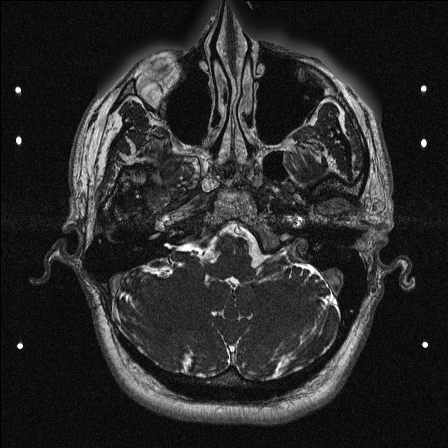
Axial MRI of the head at 1.5 T in a 47-year-old male patient, acquired for Gamma Knife radiosurgery planning. The patient's right is on the left of the image.
High-resolution T2-weighted (CISS), slice 23 of 80 (counted upward, 1 mm apart).
FINDINGS:
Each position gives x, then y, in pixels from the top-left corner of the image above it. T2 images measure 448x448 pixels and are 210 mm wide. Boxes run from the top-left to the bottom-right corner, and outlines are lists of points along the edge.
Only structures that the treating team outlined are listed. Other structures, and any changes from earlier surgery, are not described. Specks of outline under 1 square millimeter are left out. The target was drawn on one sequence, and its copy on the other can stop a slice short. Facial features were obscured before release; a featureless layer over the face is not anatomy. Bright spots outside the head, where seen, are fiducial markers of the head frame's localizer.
The tumor's outline lies higher up; there is none on this slice.
Right cochlea: box x1=149, y1=233, x2=161, y2=240.
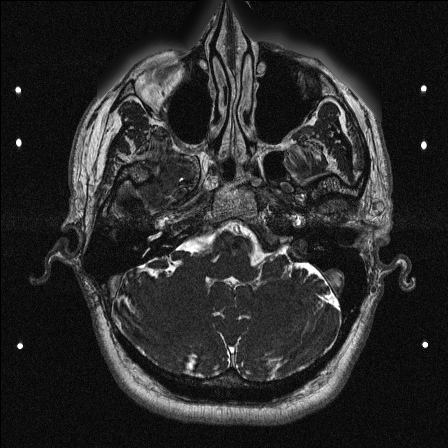
Slice 24 of 80, high-resolution T2-weighted (CISS).
The tumor's outline lies higher up; there is none on this slice.
Right cochlea: box x1=149, y1=231, x2=163, y2=241.
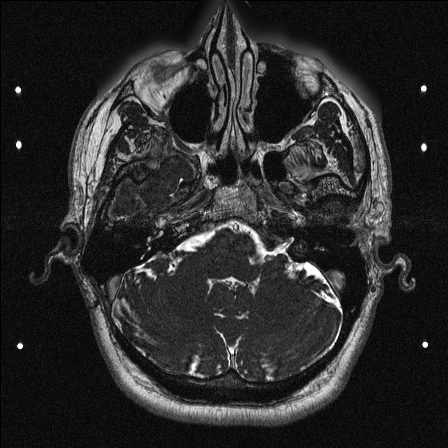
Slice 25 of 80, high-resolution T2-weighted (CISS).
Right cochlea: box x1=156, y1=230, x2=164, y2=238.
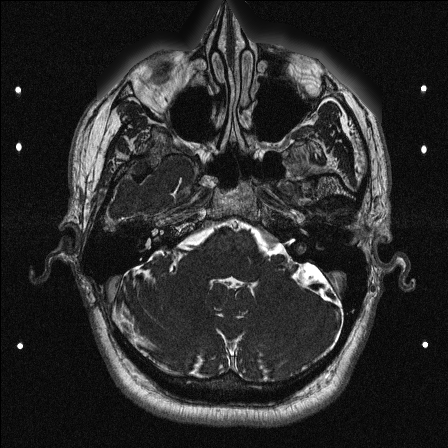
Slice 26 of 80, high-resolution T2-weighted (CISS).
Right cochlea: 2 parts, box x1=151, y1=228, x2=158, y2=236; box x1=160, y1=230, x2=164, y2=235.
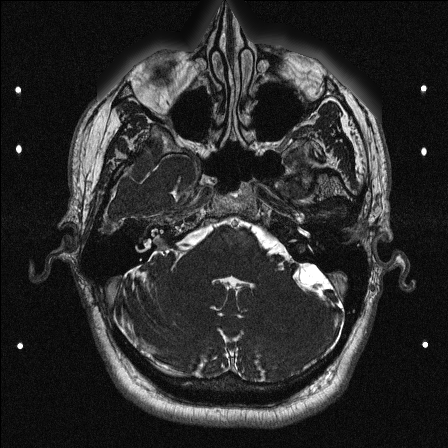
Slice 27 of 80, high-resolution T2-weighted (CISS).
There is a right-sided vestibular schwannoma, outline (x=167, y=248), (x=166, y=250), (x=159, y=250), (x=157, y=244), (x=153, y=241), (x=154, y=239), (x=159, y=238), (x=164, y=239), (x=165, y=242), (x=168, y=244). On this slice it is 7.8 mm along its longest axis and 5.5 mm across.
Right cochlea: 2 parts, box x1=151, y1=228, x2=158, y2=236; box x1=159, y1=229, x2=164, y2=234.
Impression:
These levels pass through the lower part of the tumor, which is 6 mm tall in all.
At its closest, the tumor reaches to within a millimeter of the cochlea.